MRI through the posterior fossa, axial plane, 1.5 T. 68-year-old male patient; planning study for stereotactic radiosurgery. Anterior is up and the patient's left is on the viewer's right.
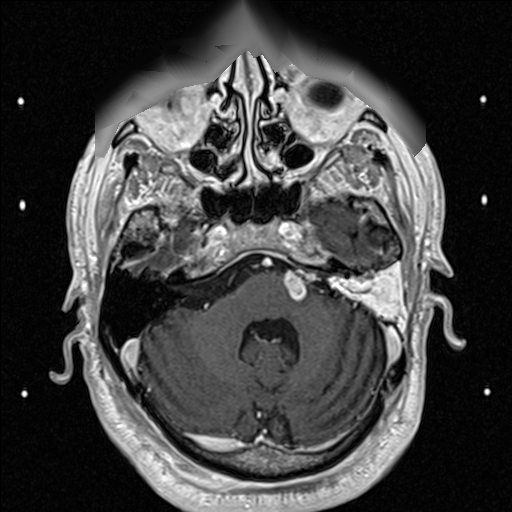
Contrast-enhanced T1-weighted 3D gradient-echo image, slice 51/120 from the bottom; slice spacing 1.5 mm.
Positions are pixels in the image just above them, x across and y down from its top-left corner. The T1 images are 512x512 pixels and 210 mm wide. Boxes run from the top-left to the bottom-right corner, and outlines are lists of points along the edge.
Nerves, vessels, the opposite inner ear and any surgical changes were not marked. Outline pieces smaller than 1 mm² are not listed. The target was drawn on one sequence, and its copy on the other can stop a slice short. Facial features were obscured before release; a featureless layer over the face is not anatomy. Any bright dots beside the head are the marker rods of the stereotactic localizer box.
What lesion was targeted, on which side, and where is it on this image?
There is a left-sided vestibular schwannoma, outline [288, 272], [293, 273], [301, 278], [306, 286], [306, 295], [300, 301], [294, 300], [292, 299], [283, 283], [284, 276]. On this slice it is 13 mm along its longest axis and 8.2 mm across. The lesion enhances.
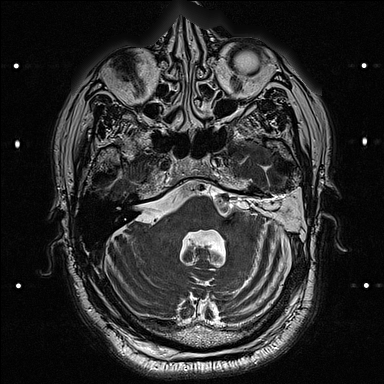
Nearly the same level, T2-weighted 3D turbo spin-echo, slice 11/40.
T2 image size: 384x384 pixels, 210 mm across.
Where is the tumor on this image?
The tumor on this image: outline [226, 216], [220, 215], [214, 205], [214, 198], [217, 195], [221, 196], [227, 200], [230, 205], [230, 212]. On this slice it is 13 mm along its longest axis and 8.1 mm across.
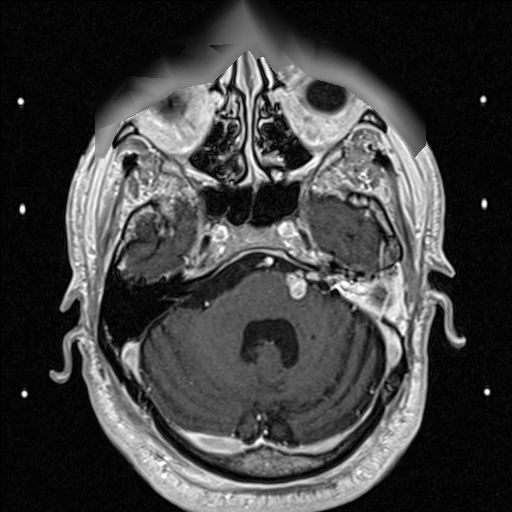
Next slice up, contrast-enhanced T1-weighted 3D gradient-echo (52 of 120).
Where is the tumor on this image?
The tumor on this image: outline [295, 276], [301, 278], [306, 284], [307, 291], [302, 299], [296, 299], [292, 297], [288, 288], [287, 283], [288, 279], [291, 277]. On this slice it is 10 mm along its longest axis and 7.6 mm across. The lesion enhances fairly homogeneously.
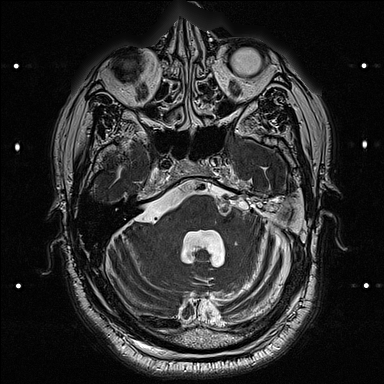
Nearly the same level, T2-weighted 3D turbo spin-echo, slice 12/40.
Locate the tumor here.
The tumor on this image: outline [227, 215], [223, 215], [219, 212], [216, 203], [217, 200], [219, 199], [226, 199], [230, 204], [231, 209]. On this slice it is 9.8 mm along its longest axis and 7.3 mm across.
These levels pass through the upper part of the tumor, which is 15 mm tall in all.